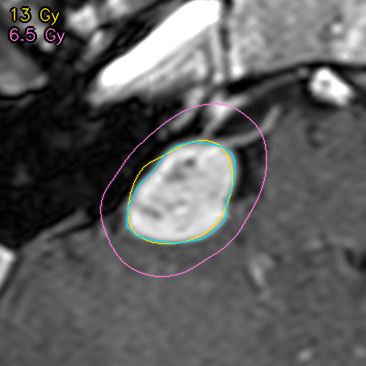
Radiosurgery plan review: outlines and dose lines on magnified axial MRI, field 50 mm wide, radiological orientation. 38-year-old woman.
Post-gadolinium T1-weighted, lower part of the target.
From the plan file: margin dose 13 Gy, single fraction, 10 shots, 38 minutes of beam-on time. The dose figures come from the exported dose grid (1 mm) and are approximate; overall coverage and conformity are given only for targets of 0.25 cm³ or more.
A right acoustic neuroma (vestibular schwannoma) is outlined in cyan. The prescription dose of 13 Gy is drawn in yellow and the 6.5 Gy isodose in pink. On this slice about 96% of the target is inside the prescription isodose.
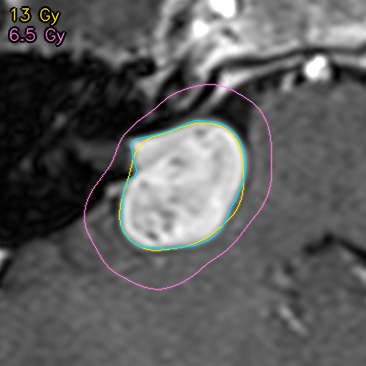
Post-gadolinium T1-weighted, largest cross-section of the target.
On this slice about 96% of the target is inside the prescription isodose.
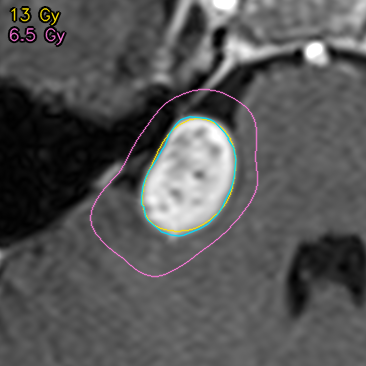
Upper level, post-gadolinium T1-weighted.
On this slice about 97% of the target is inside the prescription isodose.
The target volume is 2.5 cm³ and the prescription isodose volume is 2.5 cm³. Coverage is about 95% and selectivity about 0.96, for a Paddick conformity index of about 0.92. The gradient index is about 2.6. The maximum dose is about 24 Gy, so the prescription falls on the 55% isodose.